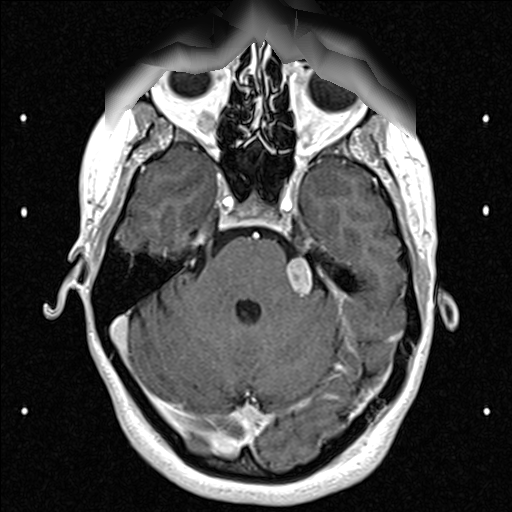
Axial MRI of the head at 1.5 T in a 39-year-old woman, acquired for Gamma Knife radiosurgery planning. The patient's right is on the left of the image.
Contrast-enhanced T1-weighted 3D gradient-echo image, slice 47/120 from the bottom; slice spacing 1.5 mm.
Findings:
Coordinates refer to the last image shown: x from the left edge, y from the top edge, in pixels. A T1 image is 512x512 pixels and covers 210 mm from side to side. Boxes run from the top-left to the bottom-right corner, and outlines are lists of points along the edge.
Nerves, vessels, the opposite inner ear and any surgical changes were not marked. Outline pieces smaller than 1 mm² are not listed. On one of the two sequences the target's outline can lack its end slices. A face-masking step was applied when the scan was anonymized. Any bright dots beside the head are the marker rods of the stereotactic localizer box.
Left vestibular schwannoma (acoustic neuroma): box x1=286, y1=258, x2=312, y2=294. Longest in-plane diameter 15 mm, perpendicular width 9.8 mm. The lesion enhances.
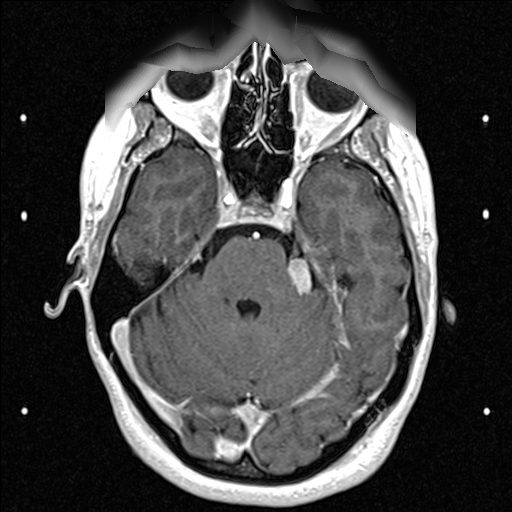
Contrast-enhanced T1-weighted 3D gradient-echo, one slice higher (48/120).
Tumor: box x1=288, y1=258, x2=311, y2=295. Longest in-plane diameter 15 mm, perpendicular width 8.9 mm. The lesion enhances fairly homogeneously.
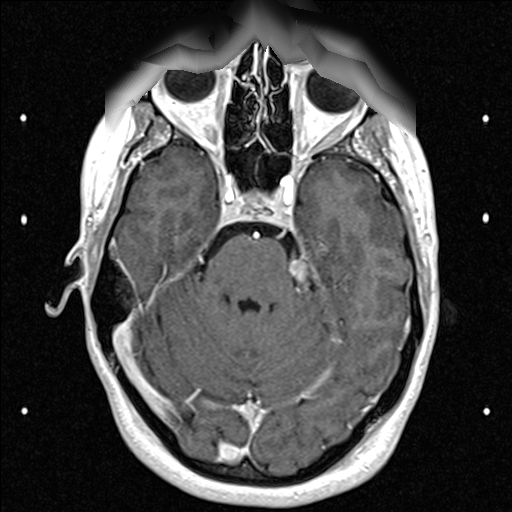
Contrast-enhanced T1-weighted 3D gradient-echo, one slice higher (49/120).
Tumor: box x1=289, y1=259, x2=309, y2=282. Longest in-plane diameter 10 mm, perpendicular width 7.8 mm.
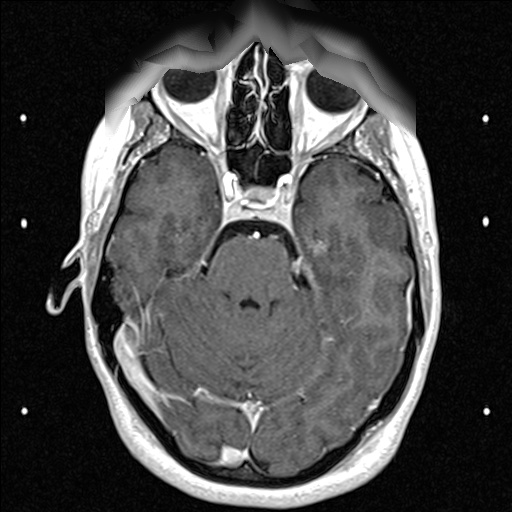
Contrast-enhanced T1-weighted 3D gradient-echo, one slice higher (50/120).
Tumor: box x1=295, y1=258, x2=307, y2=274. Longest in-plane diameter 6.6 mm, perpendicular width 4.9 mm.
Impression:
These levels pass through the upper part of a left vestibular schwannoma (acoustic neuroma) that spans 15 mm from bottom to top.